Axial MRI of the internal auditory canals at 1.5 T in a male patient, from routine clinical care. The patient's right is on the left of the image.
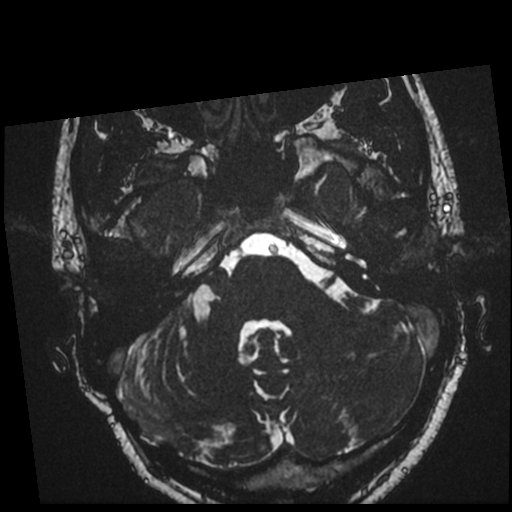
Heavily T2-weighted 3D FIESTA image, slice 40/84 from the bottom; slice spacing 0.4 mm.
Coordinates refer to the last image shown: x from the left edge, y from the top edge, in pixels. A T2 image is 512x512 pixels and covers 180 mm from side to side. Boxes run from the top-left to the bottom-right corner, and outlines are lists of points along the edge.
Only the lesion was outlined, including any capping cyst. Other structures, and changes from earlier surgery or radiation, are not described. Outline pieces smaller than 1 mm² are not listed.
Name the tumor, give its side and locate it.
Right vestibular schwannoma: outline (223, 267), (218, 267), (210, 271), (202, 279), (202, 285), (195, 291), (192, 297), (194, 305), (192, 314), (199, 324), (208, 320), (208, 310), (213, 301), (220, 301), (226, 294), (229, 280), (228, 273). Longest in-plane diameter 22 mm, perpendicular width 11 mm.
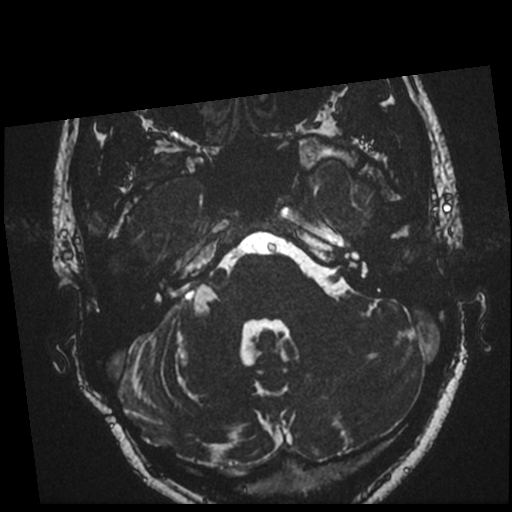
Slice 43 of 84.
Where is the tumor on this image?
The tumor on this image: outline (225, 269), (218, 268), (205, 280), (195, 280), (191, 283), (191, 288), (196, 293), (193, 299), (193, 312), (195, 316), (209, 316), (211, 314), (211, 308), (208, 307), (208, 303), (220, 300), (219, 292), (225, 290), (228, 284), (227, 271). Longest in-plane diameter 20 mm, perpendicular width 12 mm.
These levels pass through the upper part of a right vestibular schwannoma that spans 15 mm from bottom to top.